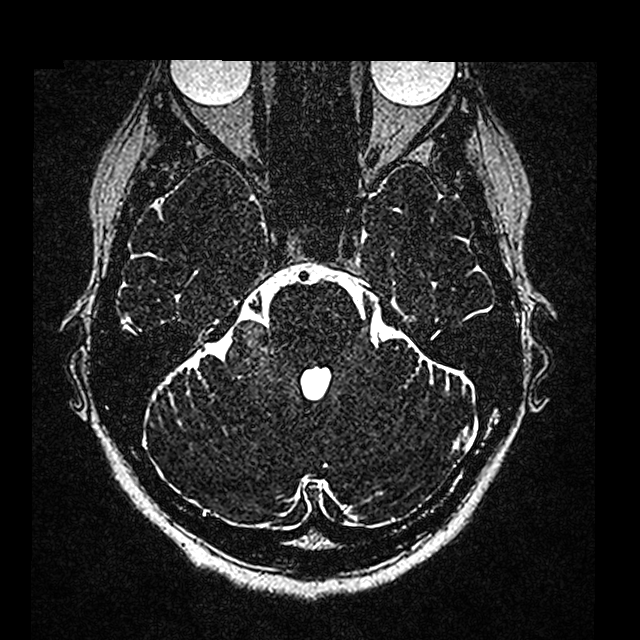
Routine clinical MRI of the inner ear region (axial, 1.5 T), woman; right side of the patient on the left. The plane is angled, so extents across slices are measured along the stack.
Slice 49 of 72, high-resolution T2-weighted (SPACE) (0.6 mm spacing, numbered from below).
FINDINGS:
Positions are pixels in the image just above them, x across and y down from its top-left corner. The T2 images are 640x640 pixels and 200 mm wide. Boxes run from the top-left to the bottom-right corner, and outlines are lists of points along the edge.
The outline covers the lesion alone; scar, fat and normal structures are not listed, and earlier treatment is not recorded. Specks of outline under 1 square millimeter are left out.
On the patient's right side there is an acoustic neuroma (vestibular schwannoma): outline (x=260, y=323), (x=243, y=321), (x=234, y=328), (x=233, y=342), (x=225, y=360), (x=230, y=371), (x=238, y=376), (x=248, y=376), (x=257, y=373), (x=265, y=368), (x=269, y=361), (x=270, y=339), (x=266, y=327). Longest in-plane diameter 18 mm, perpendicular width 14 mm. Compared with the bright fluid it appears gray.
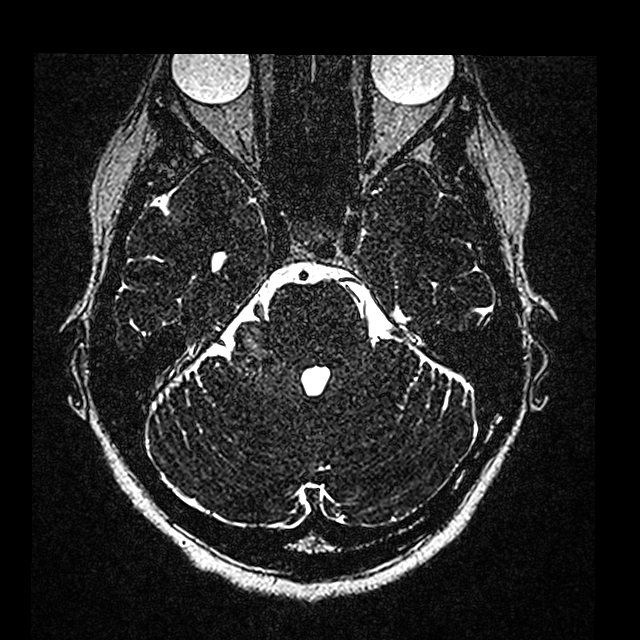
1.2 mm higher: slice 51/72.
Tumor: outline (x=258, y=321), (x=239, y=324), (x=234, y=335), (x=232, y=360), (x=234, y=365), (x=247, y=370), (x=259, y=368), (x=266, y=364), (x=272, y=356), (x=273, y=342), (x=270, y=326), (x=267, y=323), (x=260, y=323). Longest in-plane diameter 17 mm, perpendicular width 15 mm. Compared with the bright fluid it appears gray.
IMPRESSION:
These levels pass through the upper part of a right acoustic neuroma (vestibular schwannoma) that spans 17 mm from bottom to top.